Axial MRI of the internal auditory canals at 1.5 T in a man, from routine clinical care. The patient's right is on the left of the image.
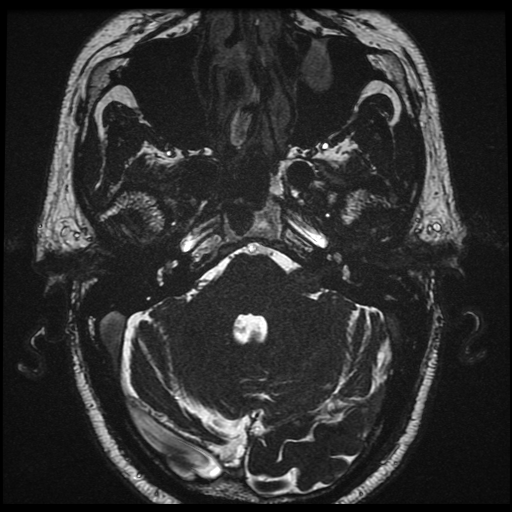
Slice 31 of 64, high-resolution T2-weighted (FIESTA) (0.5 mm spacing, numbered from below).
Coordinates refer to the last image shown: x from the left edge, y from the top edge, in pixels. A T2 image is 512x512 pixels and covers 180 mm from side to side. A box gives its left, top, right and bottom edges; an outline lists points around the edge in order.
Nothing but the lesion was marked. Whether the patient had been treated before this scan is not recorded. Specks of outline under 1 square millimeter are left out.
Vestibular schwannoma on the left, box x1=290, y1=261, x2=340, y2=293. On this slice it is 18 mm along its longest axis and 10 mm across. Compared with the bright fluid it appears gray.
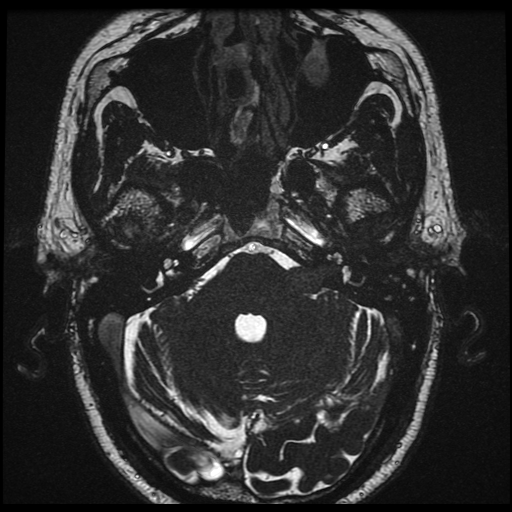
1 mm higher: slice 33/64.
Schwannoma, box x1=285, y1=262, x2=339, y2=293. On this slice it is 20 mm along its longest axis and 11 mm across.
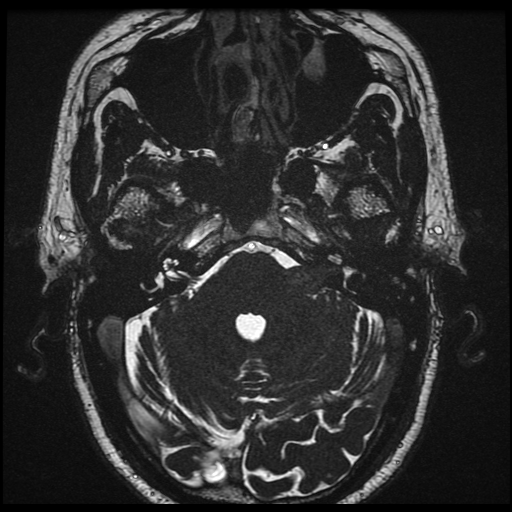
1 mm higher: slice 35/64.
Schwannoma, box x1=283, y1=262, x2=341, y2=297. On this slice it is 21 mm along its longest axis and 11 mm across. Its signal is lower than that of CSF on this sequence.
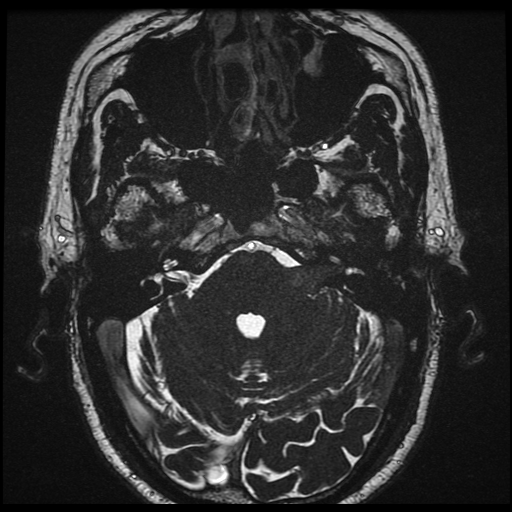
1 mm higher: slice 37/64.
Schwannoma, box x1=285, y1=264, x2=342, y2=294. On this slice it is 21 mm along its longest axis and 11 mm across. Compared with the bright fluid it appears gray.
These levels pass through the middle part of the tumor, which is 10 mm tall in all.